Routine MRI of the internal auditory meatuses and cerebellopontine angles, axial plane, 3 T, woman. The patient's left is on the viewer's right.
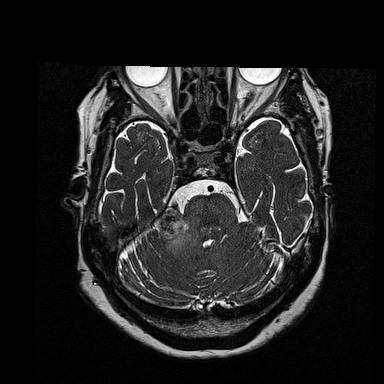
Slice 45 of 60, high-resolution T2-weighted (SPACE) (0.5 mm spacing, numbered from below).
FINDINGS:
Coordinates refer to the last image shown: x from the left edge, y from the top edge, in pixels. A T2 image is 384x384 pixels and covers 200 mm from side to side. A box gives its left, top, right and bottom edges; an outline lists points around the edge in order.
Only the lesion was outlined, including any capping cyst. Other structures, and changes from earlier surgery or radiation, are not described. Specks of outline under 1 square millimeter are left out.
There is a right-sided vestibular schwannoma, outline (177,210), (174,209), (168,210), (161,217), (160,231), (162,237), (165,240), (173,240), (179,238), (188,233), (191,228), (190,221), (186,219). Longest in-plane diameter 17 mm, perpendicular width 16 mm. It is darker than the cerebrospinal fluid.
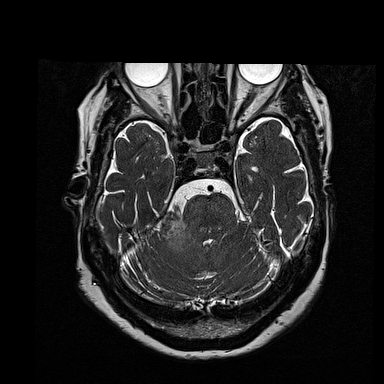
1 mm higher: slice 47/60.
The tumor on this image: outline (180,216), (176,215), (173,212), (168,212), (165,214), (159,229), (159,233), (162,236), (162,238), (173,238), (183,234), (183,232), (186,230), (186,224), (180,218). Longest in-plane diameter 15 mm, perpendicular width 14 mm.
Impression:
These levels pass through the upper part of a right vestibular schwannoma that spans 22 mm from bottom to top.